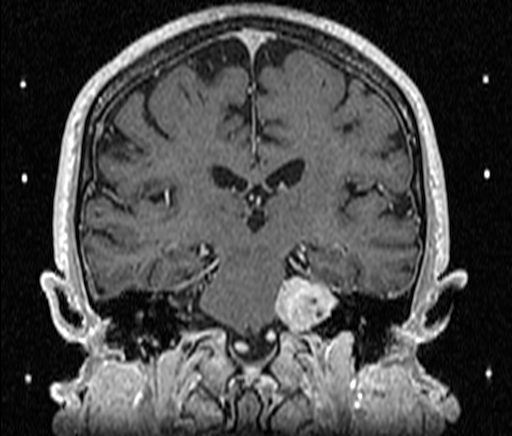
84-year-old male patient. Coronal views rebuilt from the axial 3D planning MRI (1.5 T), patient's right on the left.
Post-gadolinium T1-weighted, coronal plane 1 of 3, front to back.
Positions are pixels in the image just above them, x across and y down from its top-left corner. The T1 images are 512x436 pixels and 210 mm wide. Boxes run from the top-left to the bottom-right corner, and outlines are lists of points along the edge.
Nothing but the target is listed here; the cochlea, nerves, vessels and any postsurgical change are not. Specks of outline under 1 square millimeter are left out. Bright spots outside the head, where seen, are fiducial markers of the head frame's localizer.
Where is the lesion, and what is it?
Left vestibular schwannoma (acoustic neuroma): box {"left": 275, "top": 277, "right": 334, "bottom": 331}. It measures 24 mm from side to side and 22 mm from top to bottom in this plane. The lesion enhances.
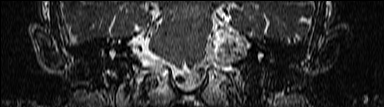
T2-weighted 3D turbo spin-echo, same coronal plane.
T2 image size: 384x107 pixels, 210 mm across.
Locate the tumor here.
The tumor on this image: box {"left": 205, "top": 28, "right": 249, "bottom": 69}. It measures 24 mm from side to side and 22 mm from top to bottom in this plane.
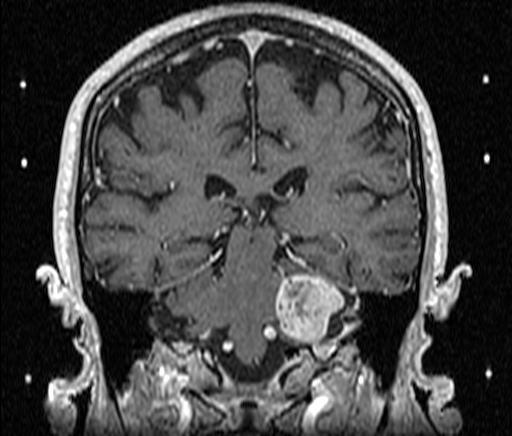
Post-gadolinium T1-weighted, coronal plane 2 of 3, front to back.
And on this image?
The tumor on this image: box {"left": 275, "top": 273, "right": 344, "bottom": 343}. It measures 28 mm from side to side and 29 mm from top to bottom in this plane.
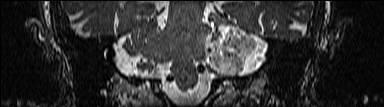
T2-weighted 3D turbo spin-echo, same coronal plane.
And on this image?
The tumor on this image: box {"left": 205, "top": 25, "right": 257, "bottom": 78}. It measures 28 mm from side to side and 29 mm from top to bottom in this plane.
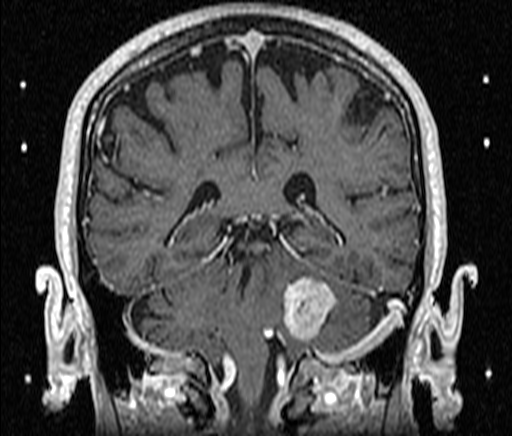
Post-gadolinium T1-weighted, coronal plane 3 of 3, front to back.
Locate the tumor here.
The tumor on this image: box {"left": 284, "top": 277, "right": 337, "bottom": 342}. It measures 22 mm from side to side and 27 mm from top to bottom in this plane. It enhances and is brighter than brain.
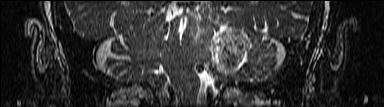
T2-weighted 3D turbo spin-echo, same coronal plane.
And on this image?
The tumor on this image: box {"left": 211, "top": 28, "right": 251, "bottom": 77}. It measures 22 mm from side to side and 27 mm from top to bottom in this plane.
From the outlines on all axial T1 slices, the tumor spans 29 mm from side to side, 26 mm from front to back and 30 mm from bottom to top; its volume is 9.8 cm³.